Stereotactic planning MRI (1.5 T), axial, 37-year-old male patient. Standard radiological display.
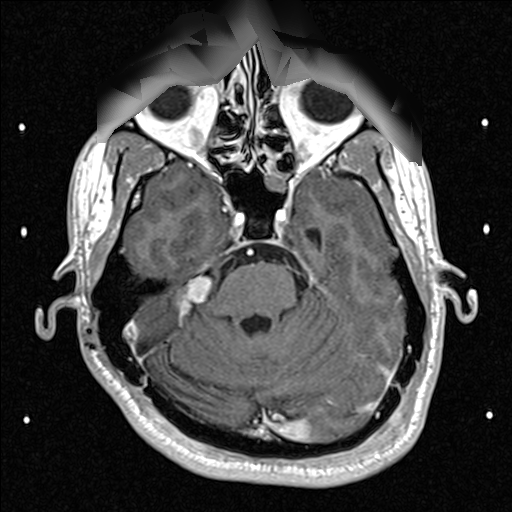
Contrast-enhanced T1-weighted, slice 52 of 120 (counted upward, 1.5 mm apart).
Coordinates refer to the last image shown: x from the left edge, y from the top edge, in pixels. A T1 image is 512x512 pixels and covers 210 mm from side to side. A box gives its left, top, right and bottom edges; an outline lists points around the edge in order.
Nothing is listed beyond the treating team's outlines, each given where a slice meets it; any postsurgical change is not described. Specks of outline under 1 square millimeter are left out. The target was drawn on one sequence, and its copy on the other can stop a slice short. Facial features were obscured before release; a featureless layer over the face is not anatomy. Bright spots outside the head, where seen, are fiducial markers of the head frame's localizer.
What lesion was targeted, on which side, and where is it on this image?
On the patient's right side there is a vestibular schwannoma (acoustic neuroma): outline [203,302], [200,303], [194,302], [191,300], [187,294], [188,285], [190,281], [199,276], [208,278], [212,282], [210,288]. Longest in-plane diameter 12 mm, perpendicular width 10 mm. The lesion enhances fairly homogeneously.
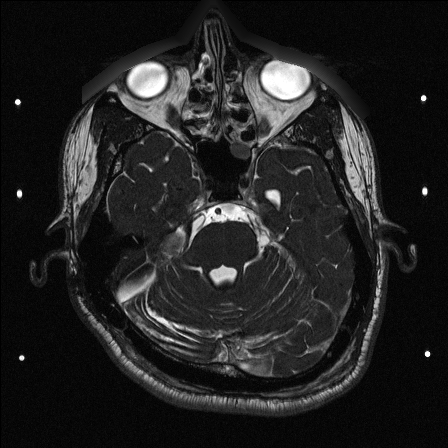
The matching heavily T2-weighted 3D CISS slice (38 of 80).
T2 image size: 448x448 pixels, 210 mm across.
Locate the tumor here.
Schwannoma, outline [182,235], [184,238], [178,254], [174,256], [166,253], [163,248], [163,240], [165,237], [173,232]. Longest in-plane diameter 11 mm, perpendicular width 9.8 mm. It is darker than the cerebrospinal fluid.
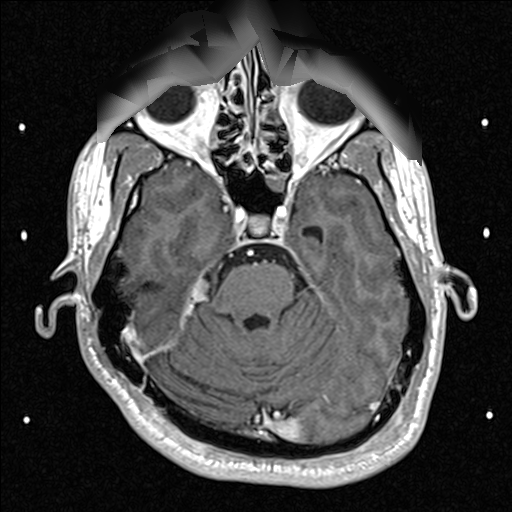
Slice 53 of 120, contrast-enhanced T1-weighted.
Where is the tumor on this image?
Schwannoma, outline [202,280], [207,283], [208,289], [204,300], [199,302], [196,301], [192,293], [198,280]. Longest in-plane diameter 8.9 mm, perpendicular width 6.7 mm. It enhances and is brighter than brain. This is the highest slice with a tumor outline.
These levels pass through the upper part of a right vestibular schwannoma (acoustic neuroma) that spans 20 mm from bottom to top.